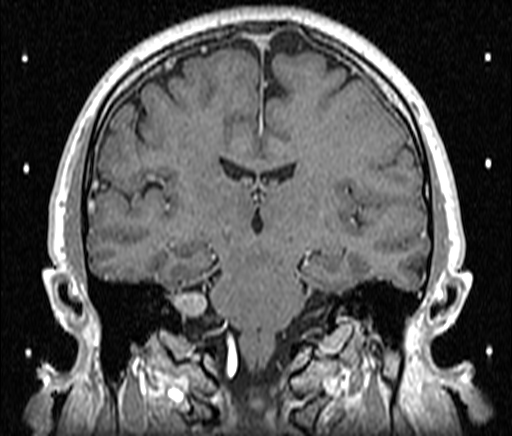
Coronal reformats of a 1.5 T MRI of the head in a 54-year-old male patient, acquired in the axial plane for Gamma Knife radiosurgery planning. The head is up and the patient's right is on the left of the image.
Coronal view, T1-weighted with contrast.
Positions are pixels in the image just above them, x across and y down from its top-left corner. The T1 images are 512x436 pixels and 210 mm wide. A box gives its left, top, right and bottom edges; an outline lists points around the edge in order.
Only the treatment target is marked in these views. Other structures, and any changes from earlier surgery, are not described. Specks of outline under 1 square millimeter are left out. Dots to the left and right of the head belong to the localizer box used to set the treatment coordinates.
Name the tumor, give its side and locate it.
Vestibular schwannoma on the right, box (x1=174 y1=291 x2=207 y2=317). Transverse 14 mm, craniocaudal 11 mm in this plane. Enhancement is strong and mostly uniform.
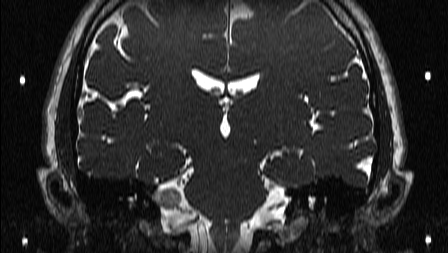
The same plane, CISS.
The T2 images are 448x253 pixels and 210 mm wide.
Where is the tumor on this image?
The tumor on this image: box (x1=152 y1=187 x2=181 y2=209). Transverse 14 mm, craniocaudal 10 mm in this plane. Its signal is lower than that of CSF on this sequence.
Overall extent on T1: 20 mm transverse, 12 mm anteroposterior, 10 mm craniocaudal. Volume 0.84 cm³.